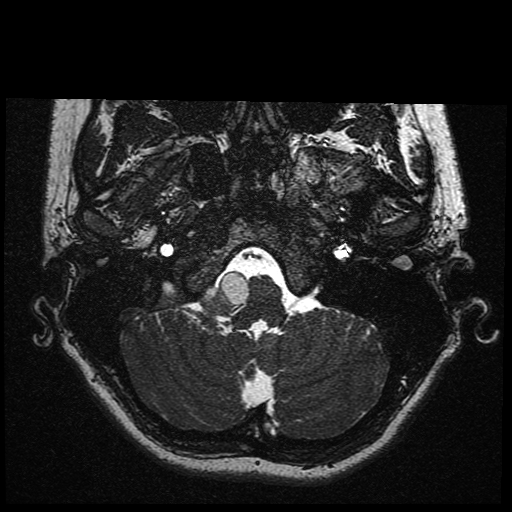
Axial MRI of the internal auditory canals at 1.5 T in a female patient, from routine clinical care. The patient's right is on the left of the image.
High-resolution T2-weighted (FIESTA) image, slice 21/96 from the bottom; slice spacing 0.4 mm.
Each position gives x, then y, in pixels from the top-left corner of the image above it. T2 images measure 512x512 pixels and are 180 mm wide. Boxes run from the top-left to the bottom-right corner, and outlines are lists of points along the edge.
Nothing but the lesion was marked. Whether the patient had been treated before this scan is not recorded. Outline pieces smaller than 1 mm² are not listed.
Right vestibular schwannoma: box {"left": 202, "top": 271, "right": 249, "bottom": 316}. It measures 18 x 14 mm on this slice (longest diameter and the width at right angles to it). It is darker than the cerebrospinal fluid.
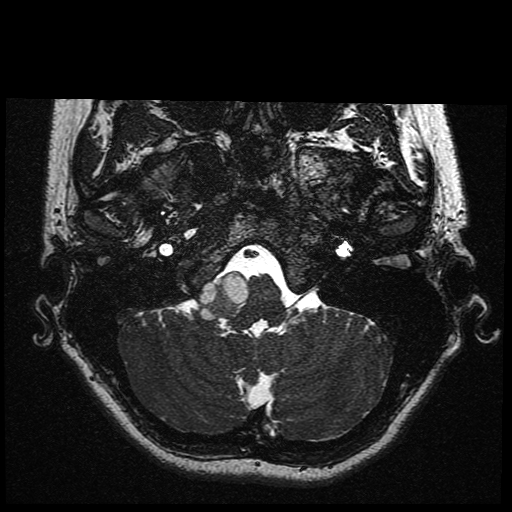
Slice 24 of 96.
The tumor on this image: box {"left": 199, "top": 272, "right": 249, "bottom": 320}. It measures 22 x 16 mm on this slice (longest diameter and the width at right angles to it). Compared with the bright fluid it appears gray.
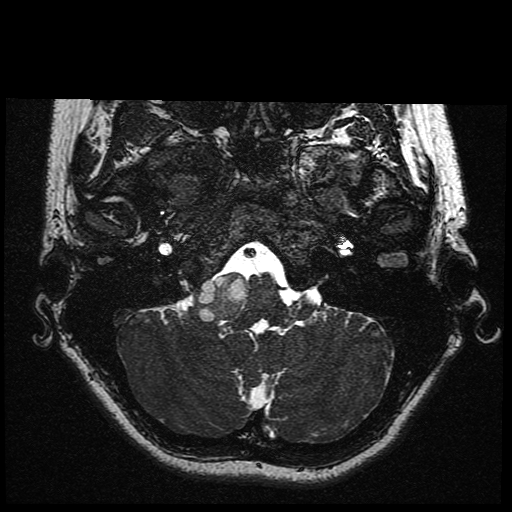
Slice 27 of 96.
The tumor on this image: box {"left": 191, "top": 273, "right": 245, "bottom": 324}. It measures 24 x 17 mm on this slice (longest diameter and the width at right angles to it).
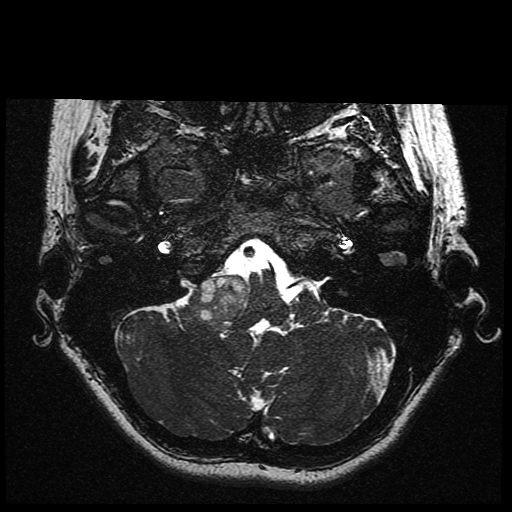
Slice 30 of 96.
The tumor on this image: box {"left": 189, "top": 275, "right": 246, "bottom": 329}. It measures 24 x 18 mm on this slice (longest diameter and the width at right angles to it). Compared with the bright fluid it appears gray.
These levels pass through the lower part of a right vestibular schwannoma that spans 33 mm from bottom to top.